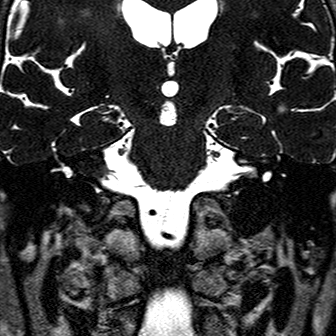
Coronal 1.5 T MRI through the temporal bones and posterior fossa of a man; standard radiological display.
Heavily T2-weighted, slice 22 of 40 (counted from the front, 0.7 mm apart).
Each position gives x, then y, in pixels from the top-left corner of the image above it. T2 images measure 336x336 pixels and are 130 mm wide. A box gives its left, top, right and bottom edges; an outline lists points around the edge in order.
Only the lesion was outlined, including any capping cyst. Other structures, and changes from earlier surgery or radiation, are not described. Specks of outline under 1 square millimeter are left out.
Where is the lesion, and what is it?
Vestibular schwannoma on the right, box (x1=81 y1=158 x2=108 y2=178). Longest in-plane diameter 12 mm, perpendicular width 9.3 mm. It is darker than the cerebrospinal fluid.
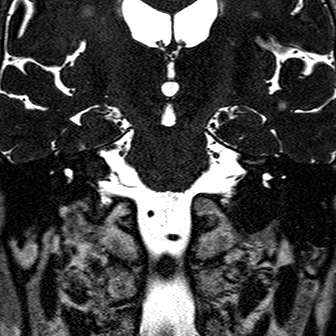
Slice 24 of 40, 1.4 mm further back.
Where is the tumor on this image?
Tumor: box (x1=84 y1=158 x2=111 y2=180). Longest in-plane diameter 12 mm, perpendicular width 9.1 mm. It is darker than the cerebrospinal fluid.
The tumor is at its largest in this plane on slice 22: 12 x 9.3 mm. Over all slices it spans 11 mm from front to back, with a volume of 0.48 cm³.